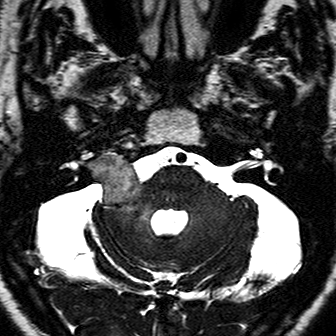
Routine MRI of the internal auditory meatuses and cerebellopontine angles, axial plane, 1.5 T, man. The patient's left is on the viewer's right.
Slice 21 of 50, heavily T2-weighted (0.7 mm spacing, numbered from below).
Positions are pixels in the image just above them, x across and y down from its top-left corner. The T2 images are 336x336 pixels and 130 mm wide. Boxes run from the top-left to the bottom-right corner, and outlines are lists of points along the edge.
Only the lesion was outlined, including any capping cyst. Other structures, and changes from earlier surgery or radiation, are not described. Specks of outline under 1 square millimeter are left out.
There is a right-sided vestibular schwannoma, outline [87, 163], [92, 178], [100, 181], [102, 184], [103, 201], [108, 206], [128, 205], [136, 202], [142, 196], [137, 170], [118, 153], [105, 152], [99, 158]. On this slice it is 25 mm along its longest axis and 20 mm across. It is darker than the cerebrospinal fluid.
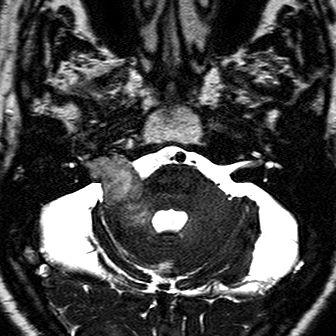
1.4 mm higher: slice 23/50.
Schwannoma, outline [83, 156], [83, 165], [92, 178], [98, 179], [103, 186], [103, 202], [106, 208], [119, 207], [126, 201], [134, 204], [140, 201], [146, 183], [141, 180], [133, 163], [125, 156], [118, 153], [91, 158], [90, 155]. On this slice it is 28 mm along its longest axis and 20 mm across.
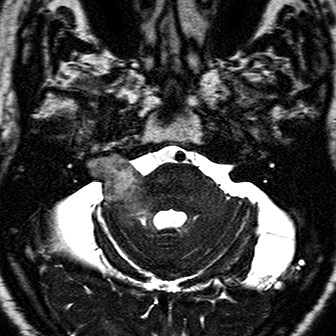
1.4 mm higher: slice 25/50.
Schwannoma, outline [88, 161], [87, 167], [90, 175], [103, 183], [102, 193], [106, 204], [138, 203], [148, 197], [144, 184], [140, 180], [140, 173], [122, 156], [113, 153], [94, 157]. On this slice it is 27 mm along its longest axis and 19 mm across. Compared with the bright fluid it appears gray.
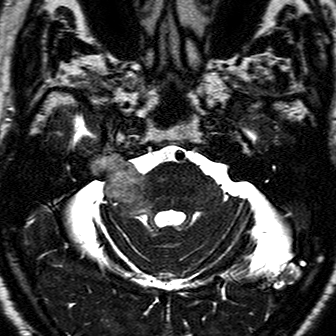
1.4 mm higher: slice 27/50.
Schwannoma, outline [92, 158], [90, 164], [91, 173], [104, 178], [104, 195], [107, 200], [125, 203], [140, 199], [143, 193], [143, 175], [139, 173], [134, 163], [125, 160], [118, 153], [97, 155]. On this slice it is 24 mm along its longest axis and 18 mm across.
Right vestibular schwannoma, 28 x 20 mm at its widest on T2, 18 mm craniocaudally; volume 3.3 cm³.